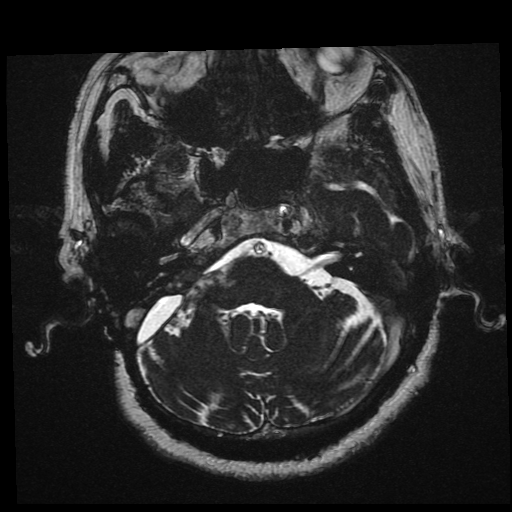
Axial MRI of the internal auditory canals at 1.5 T in a woman, from routine clinical care. The patient's right is on the left of the image.
FIESTA image, slice 37/64 from the bottom; slice spacing 0.5 mm.
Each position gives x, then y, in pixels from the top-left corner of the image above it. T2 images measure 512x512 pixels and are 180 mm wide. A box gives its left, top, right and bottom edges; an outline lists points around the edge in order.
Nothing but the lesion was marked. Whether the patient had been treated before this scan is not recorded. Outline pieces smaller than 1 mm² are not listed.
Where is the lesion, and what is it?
On the patient's right side there is a vestibular schwannoma: box (x1=182 y1=269 x2=201 y2=283). It measures 7 x 5.1 mm on this slice (longest diameter and the width at right angles to it).
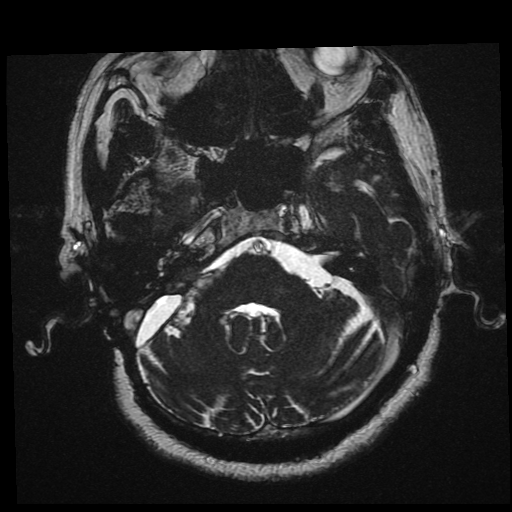
1 mm higher: slice 39/64.
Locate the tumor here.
Tumor: outline (197,268), (196,267), (186,268), (182,272), (182,276), (178,280), (172,281), (171,283), (169,283), (166,286), (166,292), (173,292), (181,283), (194,282), (197,279). It measures 14 x 5.6 mm on this slice (longest diameter and the width at right angles to it). It is darker than the cerebrospinal fluid.
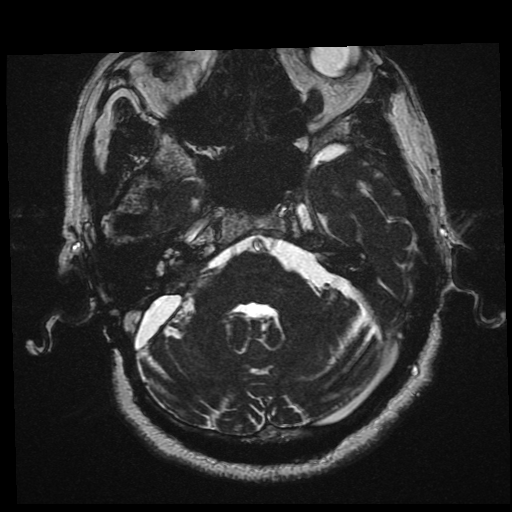
1 mm higher: slice 41/64.
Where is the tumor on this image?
Tumor: outline (200,266), (197,266), (195,264), (188,264), (184,266), (179,271), (179,276), (175,280), (169,282), (164,286), (165,291), (168,294), (170,294), (172,292), (175,292), (178,288), (185,287), (190,282), (195,282), (200,276). It measures 15 x 6.8 mm on this slice (longest diameter and the width at right angles to it). Compared with the bright fluid it appears gray.
These levels pass through the lower part of the tumor, which is 12 mm tall in all.